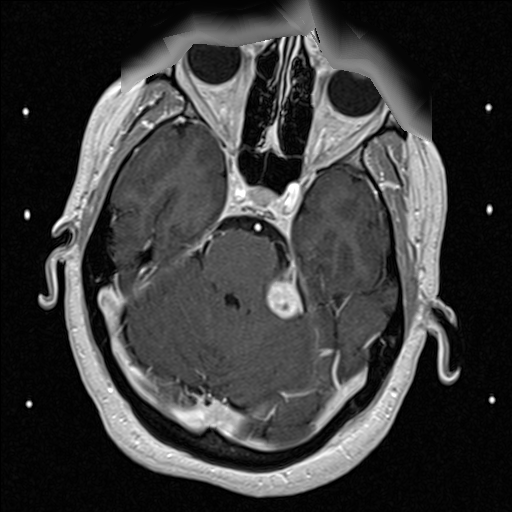
56-year-old woman. Axial 1.5 T MRI through the skull base and posterior fossa, done to plan Gamma Knife treatment; right side of the patient on the left.
Slice 43 of 120, T1-weighted with contrast (1.5 mm spacing, numbered from below).
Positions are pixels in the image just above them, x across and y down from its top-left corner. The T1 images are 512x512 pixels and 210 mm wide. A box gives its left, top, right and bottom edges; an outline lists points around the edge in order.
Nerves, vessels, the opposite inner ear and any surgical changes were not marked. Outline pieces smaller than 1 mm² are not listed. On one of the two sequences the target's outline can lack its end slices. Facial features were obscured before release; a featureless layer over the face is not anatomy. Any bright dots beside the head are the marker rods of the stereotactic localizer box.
There is a left-sided vestibular schwannoma (acoustic neuroma), outline (x=275, y=281), (x=283, y=278), (x=288, y=279), (x=295, y=287), (x=301, y=302), (x=300, y=313), (x=288, y=318), (x=281, y=318), (x=271, y=310), (x=267, y=301), (x=268, y=293). On this slice it is 17 mm along its longest axis and 14 mm across. It enhances and is brighter than brain.
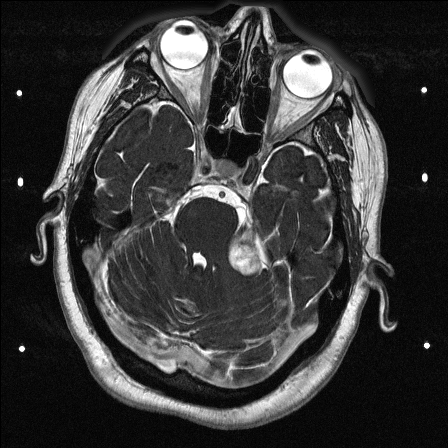
The matching high-resolution T2-weighted (CISS) slice (46 of 80).
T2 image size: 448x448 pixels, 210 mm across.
Schwannoma, outline (x=260, y=270), (x=249, y=275), (x=243, y=274), (x=233, y=267), (x=229, y=259), (x=231, y=248), (x=236, y=239), (x=241, y=236), (x=250, y=236), (x=255, y=243), (x=261, y=259). On this slice it is 19 mm along its longest axis and 15 mm across.
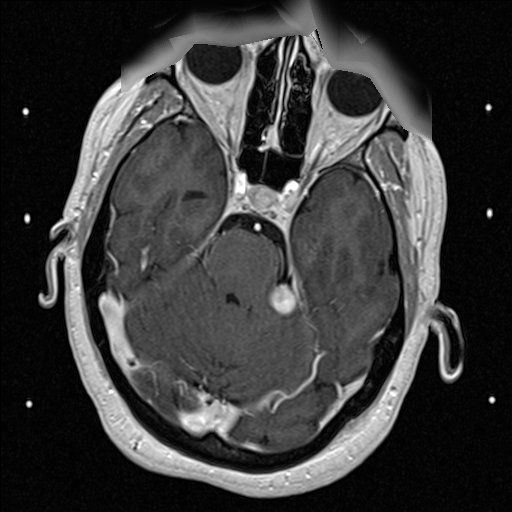
T1-weighted with contrast, one slice higher (44/120).
Schwannoma, outline (x=276, y=287), (x=280, y=285), (x=287, y=286), (x=294, y=294), (x=297, y=301), (x=293, y=310), (x=289, y=314), (x=285, y=314), (x=280, y=313), (x=271, y=304), (x=271, y=295). On this slice it is 12 mm along its longest axis and 10 mm across. The lesion enhances fairly homogeneously.
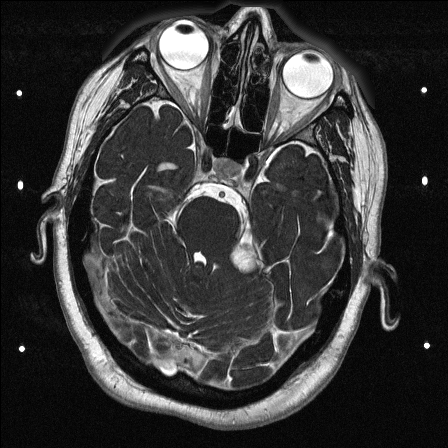
The matching high-resolution T2-weighted (CISS) slice (47 of 80).
Schwannoma, outline (x=256, y=266), (x=250, y=271), (x=246, y=272), (x=241, y=270), (x=235, y=265), (x=232, y=262), (x=232, y=256), (x=233, y=251), (x=238, y=245), (x=241, y=243), (x=248, y=244), (x=253, y=249), (x=257, y=259). On this slice it is 14 mm along its longest axis and 12 mm across.
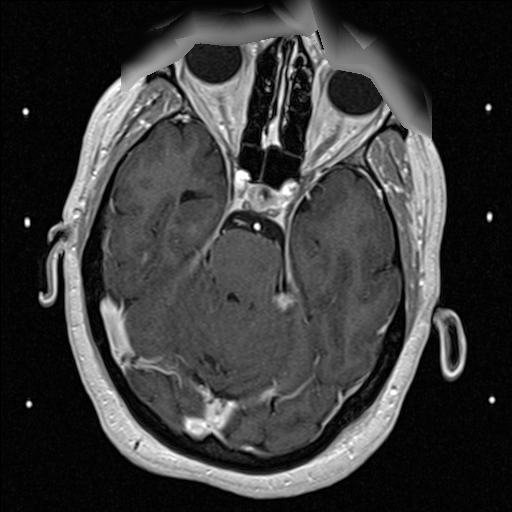
T1-weighted with contrast, one slice higher (45/120).
Schwannoma, outline (x=281, y=293), (x=289, y=293), (x=295, y=301), (x=294, y=306), (x=285, y=312), (x=282, y=310), (x=277, y=303), (x=277, y=296). On this slice it is 8.1 mm along its longest axis and 7.6 mm across. This slice clips the upper edge of the tumor.
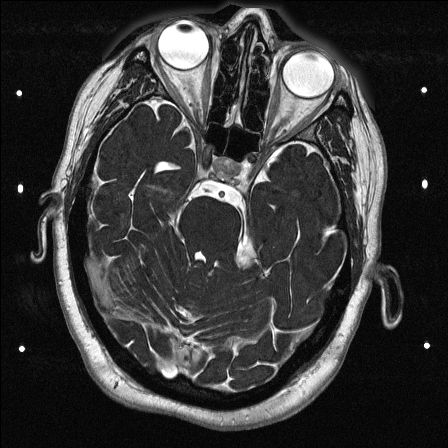
The matching high-resolution T2-weighted (CISS) slice (48 of 80).
Schwannoma, outline (x=254, y=264), (x=246, y=269), (x=243, y=269), (x=237, y=261), (x=237, y=254), (x=242, y=250), (x=249, y=250), (x=255, y=258). On this slice it is 9.3 mm along its longest axis and 8.6 mm across.
These levels pass through the upper part of a left vestibular schwannoma (acoustic neuroma) that spans 24 mm from bottom to top.